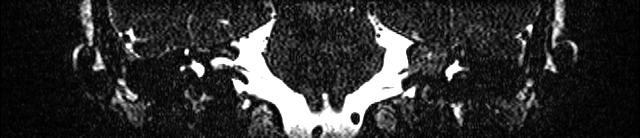
Routine MRI of the internal auditory meatuses and cerebellopontine angles, coronal plane, 1.5 T, woman. The patient's left is on the viewer's right. The slices were reformatted from a 3D acquisition.
Slice 37 of 68, thin-slice T2-weighted (0.4 mm spacing, numbered from anterior to posterior).
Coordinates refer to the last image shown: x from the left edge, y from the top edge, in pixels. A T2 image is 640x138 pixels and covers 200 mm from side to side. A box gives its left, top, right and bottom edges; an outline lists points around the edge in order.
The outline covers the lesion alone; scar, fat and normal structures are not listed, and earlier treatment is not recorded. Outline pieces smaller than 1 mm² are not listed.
On the patient's left side there is a vestibular schwannoma: box x1=409, y1=45, x2=452, y2=75. On this slice it is 14 mm along its longest axis and 12 mm across. Compared with the bright fluid it appears gray.
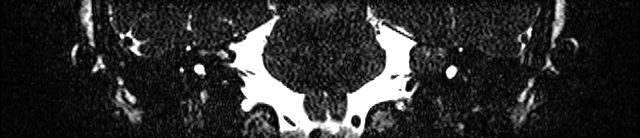
Slice 40 of 68, 1.2 mm further back.
Schwannoma, box x1=411, y1=46, x2=451, y2=75. On this slice it is 14 mm along its longest axis and 11 mm across.
These levels pass through the middle part of the tumor, which measures 13 mm from front to back in all.